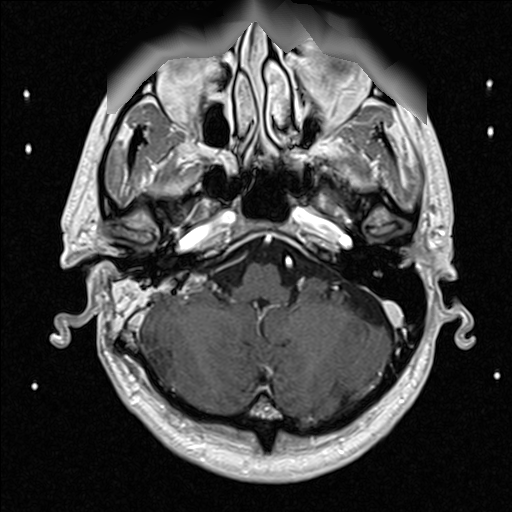
Axial MRI of the head at 1.5 T in a 57-year-old man, acquired for Gamma Knife radiosurgery planning. The patient's right is on the left of the image.
Slice 27 of 120, contrast-enhanced T1-weighted 3D gradient-echo (1.5 mm spacing, numbered from below).
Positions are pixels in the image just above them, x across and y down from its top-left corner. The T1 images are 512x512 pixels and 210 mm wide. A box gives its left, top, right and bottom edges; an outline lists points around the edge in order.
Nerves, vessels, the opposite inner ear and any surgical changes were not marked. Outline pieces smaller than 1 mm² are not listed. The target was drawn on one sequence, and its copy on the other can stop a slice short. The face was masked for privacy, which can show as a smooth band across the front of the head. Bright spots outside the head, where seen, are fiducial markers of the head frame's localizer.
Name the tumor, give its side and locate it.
Acoustic neuroma (vestibular schwannoma) on the right, box (x1=180 y1=274 x2=207 y2=295). It measures 13 x 6.8 mm on this slice (longest diameter and the width at right angles to it). It enhances and is brighter than brain. This is the lowest slice with a tumor outline.
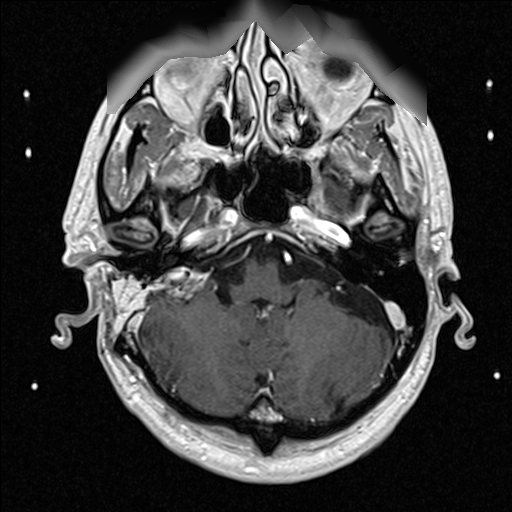
Contrast-enhanced T1-weighted 3D gradient-echo, one slice higher (28/120).
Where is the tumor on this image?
The tumor on this image: outline (208,275), (209,277), (205,284), (197,290), (181,298), (174,297), (171,294), (168,294), (169,290), (177,287), (187,280), (192,273), (205,273). It measures 18 x 7.5 mm on this slice (longest diameter and the width at right angles to it). It enhances unevenly, with darker areas inside.
These levels pass through the lower part of a right acoustic neuroma (vestibular schwannoma) that spans 10 mm from bottom to top.